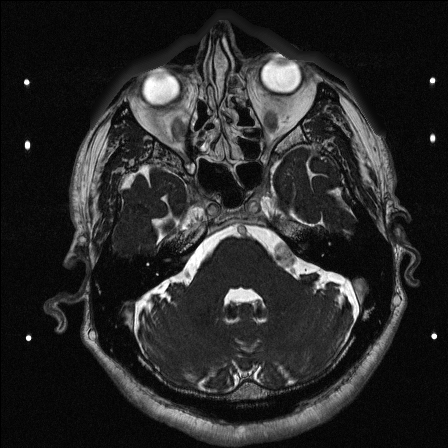
62-year-old man. Axial 1.5 T MRI through the skull base and posterior fossa, done to plan Gamma Knife treatment; right side of the patient on the left.
Thin-slice T2-weighted CISS, slice 43 of 80 (counted upward, 1.5 mm apart).
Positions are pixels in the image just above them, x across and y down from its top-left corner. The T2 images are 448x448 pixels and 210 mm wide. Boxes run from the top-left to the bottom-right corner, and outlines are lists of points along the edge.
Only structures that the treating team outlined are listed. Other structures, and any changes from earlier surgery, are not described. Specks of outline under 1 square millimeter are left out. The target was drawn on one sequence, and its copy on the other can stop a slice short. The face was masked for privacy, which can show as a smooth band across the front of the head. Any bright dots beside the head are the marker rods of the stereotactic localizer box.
Vestibular schwannoma (acoustic neuroma) on the left, outline [298,252], [295,255], [296,259], [295,263], [291,267], [288,268], [281,267], [278,265], [275,261], [275,249], [278,244], [281,243], [288,243]. On this slice it is 12 mm along its longest axis and 12 mm across. Its signal is lower than that of CSF on this sequence.
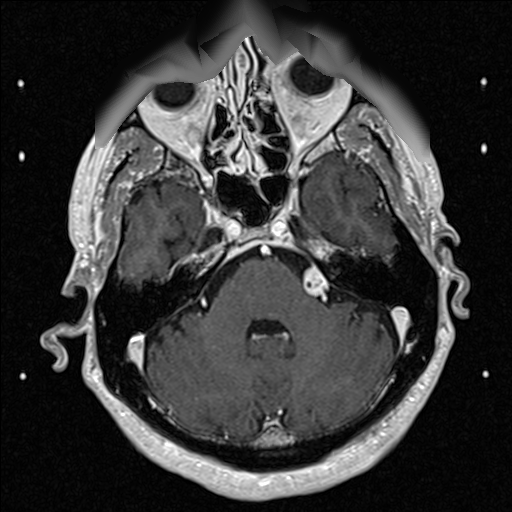
Nearly the same level, contrast-enhanced T1-weighted, slice 39/120.
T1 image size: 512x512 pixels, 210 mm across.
Schwannoma, outline [310,268], [317,268], [327,280], [328,289], [321,295], [318,296], [311,295], [308,293], [304,288], [304,274], [307,269]. On this slice it is 12 mm along its longest axis and 9.8 mm across. It is bright after contrast.
This level passes through the upper part of a left vestibular schwannoma (acoustic neuroma) that spans 14 mm from bottom to top.